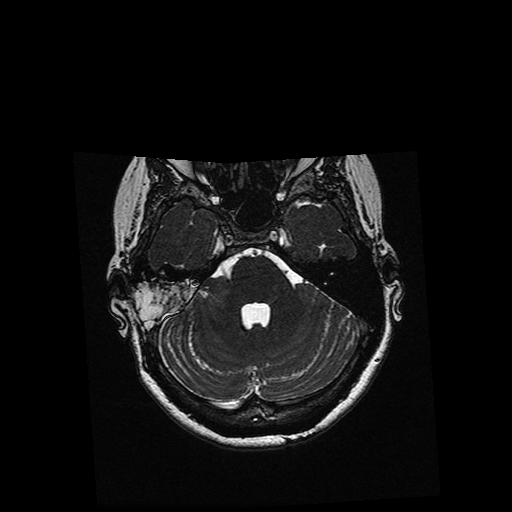
Axial MRI of the internal auditory canals at 1.5 T in a female patient, from routine clinical care. The patient's right is on the left of the image.
Heavily T2-weighted 3D FIESTA, slice 85 of 164 (counted upward, 0.4 mm apart).
Findings:
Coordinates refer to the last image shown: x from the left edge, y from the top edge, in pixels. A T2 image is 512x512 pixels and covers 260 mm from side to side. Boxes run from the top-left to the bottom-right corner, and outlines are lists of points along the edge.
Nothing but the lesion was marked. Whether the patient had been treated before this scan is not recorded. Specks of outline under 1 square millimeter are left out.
On the patient's right side there is a vestibular schwannoma: outline (x=233, y=285), (x=230, y=282), (x=230, y=280), (x=227, y=277), (x=224, y=277), (x=224, y=276), (x=221, y=276), (x=218, y=278), (x=208, y=278), (x=205, y=281), (x=205, y=285), (x=210, y=288), (x=211, y=293), (x=214, y=293), (x=220, y=289), (x=232, y=288). Longest in-plane diameter 14 mm, perpendicular width 9.7 mm. Compared with the bright fluid it appears gray.
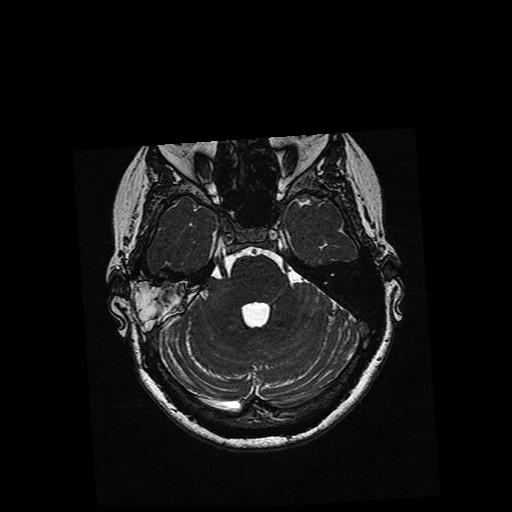
Slice 88 of 164, 1.2 mm higher.
Schwannoma, outline (x=207, y=289), (x=209, y=290), (x=210, y=293), (x=216, y=294), (x=220, y=291), (x=225, y=290), (x=227, y=288), (x=227, y=286), (x=229, y=285), (x=229, y=282), (x=226, y=280), (x=218, y=280), (x=216, y=278), (x=209, y=277), (x=209, y=279), (x=207, y=281). Longest in-plane diameter 12 mm, perpendicular width 9.2 mm.
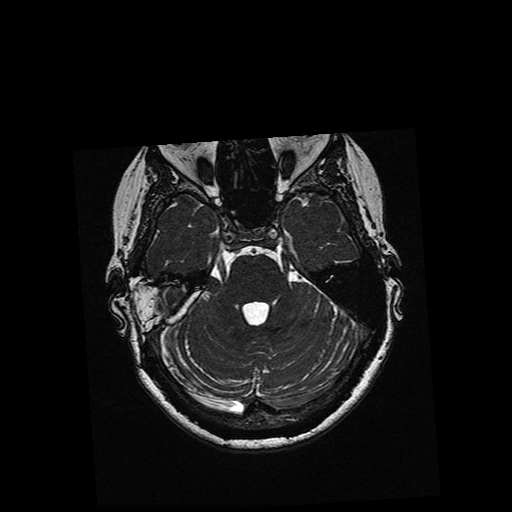
Slice 91 of 164, 1.2 mm higher.
Schwannoma, outline (x=209, y=277), (x=208, y=282), (x=207, y=282), (x=206, y=290), (x=208, y=290), (x=208, y=292), (x=210, y=292), (x=211, y=294), (x=216, y=294), (x=220, y=290), (x=220, y=281), (x=215, y=277). Longest in-plane diameter 9.3 mm, perpendicular width 8.2 mm. Its signal is lower than that of CSF on this sequence.
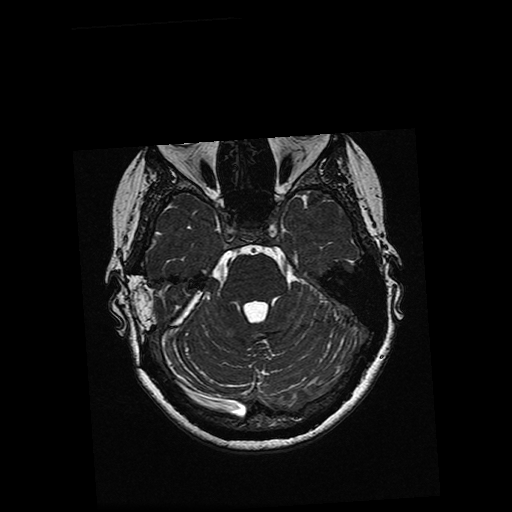
Slice 94 of 164, 1.2 mm higher.
Schwannoma, outline (x=209, y=277), (x=204, y=285), (x=204, y=291), (x=215, y=292), (x=215, y=291), (x=217, y=291), (x=218, y=287), (x=220, y=286), (x=220, y=282), (x=218, y=280), (x=213, y=279), (x=212, y=277). Longest in-plane diameter 9.2 mm, perpendicular width 8.1 mm. It is darker than the cerebrospinal fluid.
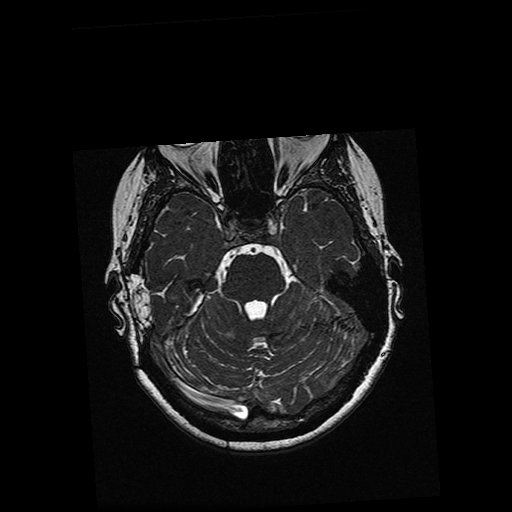
Slice 97 of 164, 1.2 mm higher.
Schwannoma, outline (x=218, y=280), (x=216, y=280), (x=214, y=278), (x=211, y=278), (x=206, y=285), (x=206, y=290), (x=208, y=292), (x=215, y=291), (x=218, y=288). Longest in-plane diameter 7.8 mm, perpendicular width 6.3 mm. It is darker than the cerebrospinal fluid.
Summary:
These levels pass through the upper part of a right vestibular schwannoma that spans 15 mm from bottom to top.